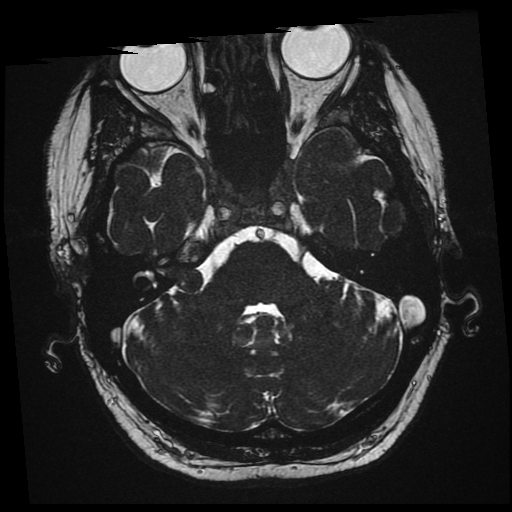
Axial 1.5 T MRI through the temporal bones and posterior fossa of a female patient; standard radiological display.
Slice 38 of 64, heavily T2-weighted 3D FIESTA (0.5 mm spacing, numbered from below).
Findings:
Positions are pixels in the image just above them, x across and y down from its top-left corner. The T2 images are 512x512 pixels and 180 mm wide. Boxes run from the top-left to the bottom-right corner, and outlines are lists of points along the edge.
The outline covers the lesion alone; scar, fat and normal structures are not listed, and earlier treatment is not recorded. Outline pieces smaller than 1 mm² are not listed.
Acoustic neuroma (vestibular schwannoma) on the right, outline [166,270], [165,276], [169,276], [170,278], [172,278], [176,282], [176,285], [185,292], [192,293], [192,292], [200,290], [200,288], [202,287], [203,277], [200,271], [198,270], [181,269], [178,267], [171,267], [170,269]. It measures 14 x 8.8 mm on this slice (longest diameter and the width at right angles to it). Its signal is lower than that of CSF on this sequence.
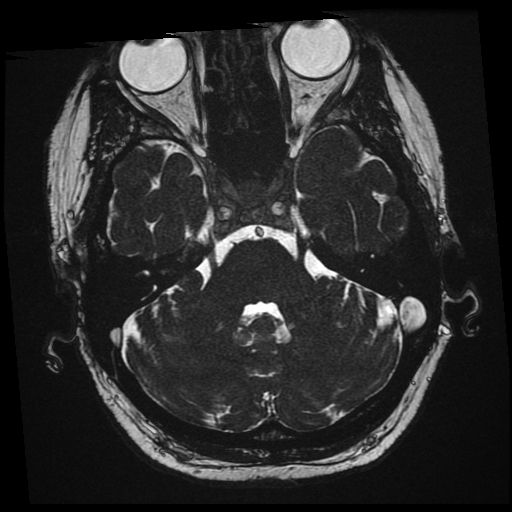
1 mm higher: slice 40/64.
The tumor on this image: outline [167,271], [168,276], [171,277], [187,293], [193,293], [193,292], [197,291], [198,289], [200,289], [202,286], [202,275], [201,275], [201,273], [198,273], [196,270]. It measures 13 x 8.6 mm on this slice (longest diameter and the width at right angles to it).
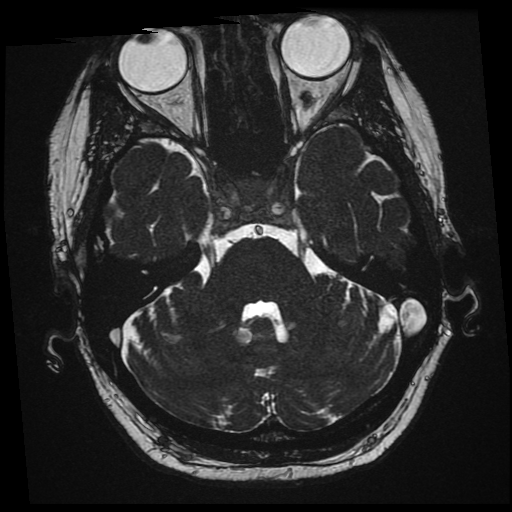
1 mm higher: slice 42/64.
The tumor on this image: outline [197,271], [189,272], [186,275], [186,277], [184,278], [184,281], [182,283], [183,291], [189,297], [194,297], [194,296], [198,295], [202,289], [202,285], [203,285], [202,275]. It measures 9.5 x 7.3 mm on this slice (longest diameter and the width at right angles to it). Its signal is lower than that of CSF on this sequence.
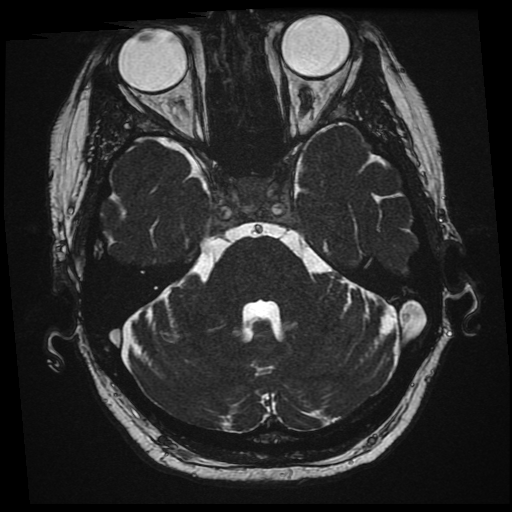
1 mm higher: slice 44/64.
The tumor on this image: outline [188,275], [185,278], [185,281], [184,281], [185,290], [190,294], [197,293], [202,288], [202,280], [200,279], [200,276], [198,276], [198,275]. It measures 7.3 x 6.9 mm on this slice (longest diameter and the width at right angles to it). Compared with the bright fluid it appears gray.
IMPRESSION:
These levels pass through the upper part of a right acoustic neuroma (vestibular schwannoma) that spans 8.5 mm from bottom to top.